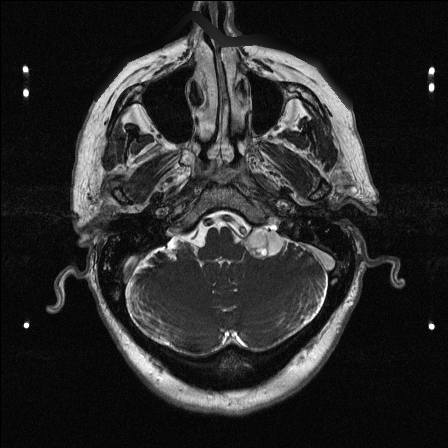
MRI through the posterior fossa, axial plane, 1.5 T. 63-year-old woman; planning study for stereotactic radiosurgery. Anterior is up and the patient's left is on the viewer's right.
Slice 37 of 80, heavily T2-weighted 3D CISS (1.5 mm spacing, numbered from below).
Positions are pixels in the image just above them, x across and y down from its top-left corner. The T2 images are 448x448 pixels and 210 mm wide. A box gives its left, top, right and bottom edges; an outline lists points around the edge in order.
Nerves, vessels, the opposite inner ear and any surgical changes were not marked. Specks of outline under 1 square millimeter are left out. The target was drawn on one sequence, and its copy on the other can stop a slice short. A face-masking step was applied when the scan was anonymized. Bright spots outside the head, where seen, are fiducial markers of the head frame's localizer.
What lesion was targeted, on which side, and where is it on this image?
Vestibular schwannoma (acoustic neuroma) on the left, outline (x=286, y=243), (x=284, y=251), (x=280, y=256), (x=274, y=257), (x=268, y=257), (x=261, y=259), (x=255, y=258), (x=251, y=255), (x=243, y=242), (x=255, y=228), (x=262, y=226), (x=277, y=231), (x=282, y=236). It measures 20 x 16 mm on this slice (longest diameter and the width at right angles to it).
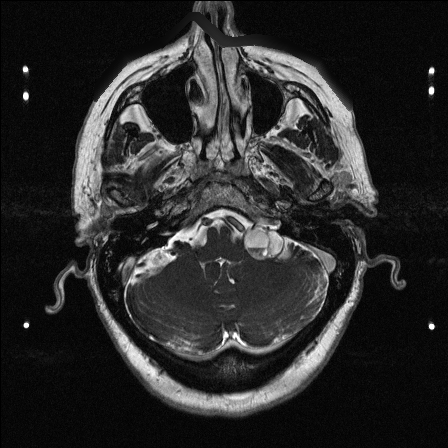
Next slice up, heavily T2-weighted 3D CISS (38 of 80).
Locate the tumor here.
Tumor: outline (x=291, y=257), (x=287, y=261), (x=280, y=263), (x=273, y=259), (x=262, y=261), (x=254, y=259), (x=244, y=248), (x=243, y=238), (x=244, y=233), (x=249, y=229), (x=259, y=225), (x=277, y=231), (x=283, y=236), (x=290, y=251). It measures 24 x 16 mm on this slice (longest diameter and the width at right angles to it).
These levels pass through the lower part of the tumor, which is 28 mm tall in all.